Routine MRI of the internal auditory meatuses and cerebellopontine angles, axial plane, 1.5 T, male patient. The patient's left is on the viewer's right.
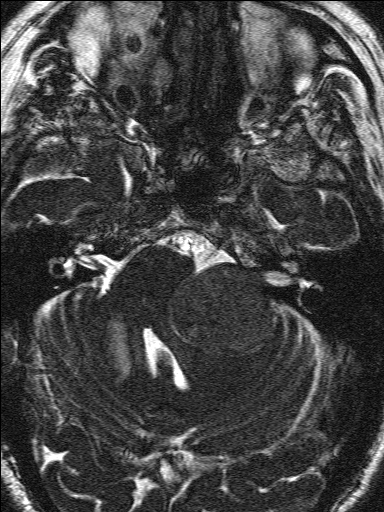
High-resolution T2-weighted (CISS), slice 21 of 40 (counted upward, 0.9 mm apart).
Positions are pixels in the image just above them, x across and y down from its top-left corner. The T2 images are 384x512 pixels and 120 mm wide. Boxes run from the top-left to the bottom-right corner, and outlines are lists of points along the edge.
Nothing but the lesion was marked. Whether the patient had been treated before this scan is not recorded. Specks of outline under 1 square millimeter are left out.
Acoustic neuroma (vestibular schwannoma) on the left, box x1=169, y1=262, x2=273, y2=358. On this slice it is 33 mm along its longest axis and 30 mm across. Compared with the bright fluid it appears gray.
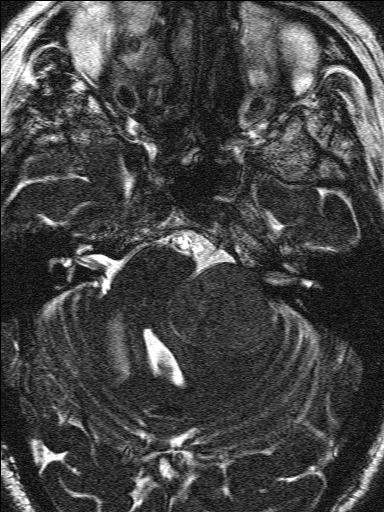
Slice 22 of 40.
Schwannoma, box x1=170, y1=263, x2=272, y2=357. On this slice it is 33 mm along its longest axis and 30 mm across. Compared with the bright fluid it appears gray.
These levels pass through the middle part of a left acoustic neuroma (vestibular schwannoma) that spans 34 mm from bottom to top.